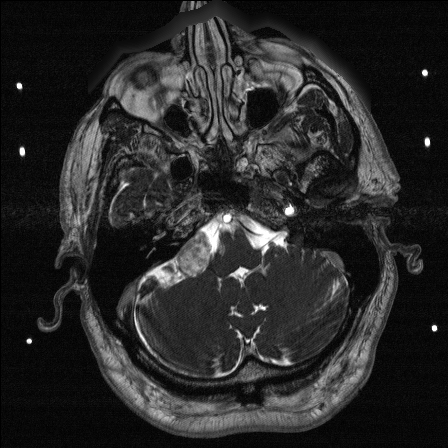
Stereotactic planning MRI (1.5 T), axial, 58-year-old man. Standard radiological display.
Slice 19 of 80, thin-slice T2-weighted CISS (1.5 mm spacing, numbered from below).
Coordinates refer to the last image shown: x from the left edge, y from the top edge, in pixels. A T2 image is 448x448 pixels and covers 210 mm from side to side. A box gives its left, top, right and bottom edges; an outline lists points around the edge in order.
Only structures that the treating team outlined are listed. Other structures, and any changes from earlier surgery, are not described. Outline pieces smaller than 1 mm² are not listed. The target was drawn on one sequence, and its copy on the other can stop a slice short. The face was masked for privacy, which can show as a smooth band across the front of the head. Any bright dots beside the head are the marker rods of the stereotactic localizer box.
Vestibular schwannoma on the right, outline (204 235), (208 241), (211 251), (208 262), (201 271), (193 275), (185 274), (181 269), (178 263), (179 251), (194 236). Longest in-plane diameter 20 mm, perpendicular width 15 mm. Compared with the bright fluid it appears gray.
Cochlea on the right, box {"x1": 156, "y1": 230, "x2": 166, "y2": 239}.
This level passes through the lower part of the tumor, which is 24 mm tall in all.
The shortest distance from the tumor to the cochlea, over all slices, is 1 mm.